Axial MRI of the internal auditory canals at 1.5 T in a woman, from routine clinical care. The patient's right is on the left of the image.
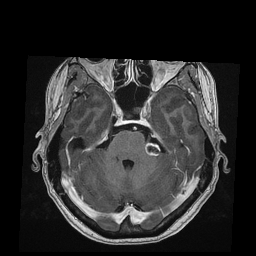
Contrast-enhanced T1-weighted image, slice 41/116 from the bottom; slice spacing 1.5 mm.
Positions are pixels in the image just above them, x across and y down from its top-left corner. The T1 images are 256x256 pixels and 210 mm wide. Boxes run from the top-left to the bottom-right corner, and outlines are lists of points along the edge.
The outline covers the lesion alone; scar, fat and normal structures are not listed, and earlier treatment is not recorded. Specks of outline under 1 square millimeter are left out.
Vestibular schwannoma on the left, box [144, 143, 161, 156]. Longest in-plane diameter 15 mm, perpendicular width 12 mm. Much of its interior does not enhance and looks cystic.
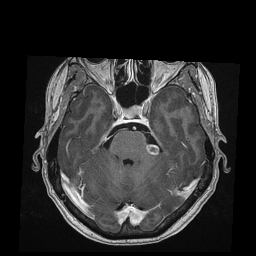
1.5 mm higher: slice 42/116.
Tumor: box [146, 144, 160, 156]. Longest in-plane diameter 13 mm, perpendicular width 11 mm. Enhancement is heterogeneous, with some poorly enhancing parts.
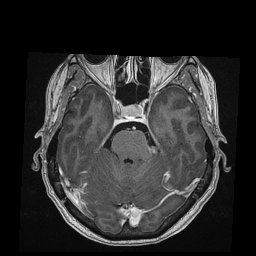
1.5 mm higher: slice 43/116.
Tumor: box [151, 146, 156, 154]. Longest in-plane diameter 7.6 mm, perpendicular width 5.5 mm. It enhances and is brighter than brain. The tumor's outline ends on this slice.
These levels pass through the upper part of the tumor, which is 20 mm tall in all.